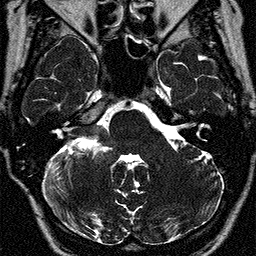
Routine MRI of the internal auditory meatuses and cerebellopontine angles, axial plane, 1 T, woman. The patient's left is on the viewer's right.
T2-weighted, slice 18 of 36 (counted upward, 0.7 mm apart).
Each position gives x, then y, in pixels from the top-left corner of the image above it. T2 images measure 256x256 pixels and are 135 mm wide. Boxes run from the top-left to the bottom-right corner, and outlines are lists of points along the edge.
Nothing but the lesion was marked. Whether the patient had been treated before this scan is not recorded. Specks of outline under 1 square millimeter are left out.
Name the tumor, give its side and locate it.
There is a right-sided vestibular schwannoma, outline [71,130], [71,134], [76,137], [83,137], [86,141], [97,140], [103,146], [113,147], [118,144], [116,140], [109,136], [107,131], [102,126], [97,124], [89,124], [87,126], [74,128]. Longest in-plane diameter 26 mm, perpendicular width 10 mm. It is darker than the cerebrospinal fluid.
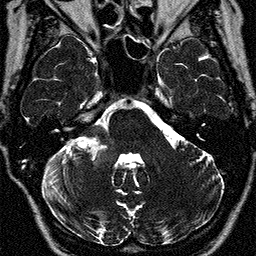
Slice 20 of 36.
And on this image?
The tumor on this image: outline [81,133], [81,136], [87,136], [90,138], [97,136], [100,142], [104,145], [114,144], [114,141], [110,139], [109,135], [107,134], [107,131], [103,127], [98,125], [89,127]. Longest in-plane diameter 18 mm, perpendicular width 8.9 mm.
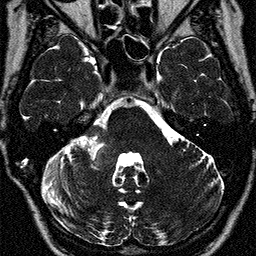
Slice 22 of 36.
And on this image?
The tumor on this image: outline [87,130], [88,136], [92,136], [92,137], [94,137], [95,135], [98,135], [99,137], [106,137], [107,136], [107,131], [97,125], [91,125], [89,127], [89,129]. Longest in-plane diameter 11 mm, perpendicular width 6.8 mm. Compared with the bright fluid it appears gray.
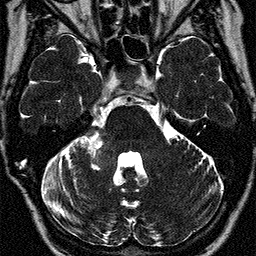
Slice 24 of 36.
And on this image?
The tumor on this image: outline [86,132], [87,136], [91,136], [94,134], [94,132], [96,130], [99,130], [99,133], [104,134], [104,130], [100,129], [97,126], [92,126]. Longest in-plane diameter 9.8 mm, perpendicular width 5.7 mm.
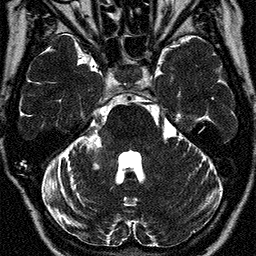
Slice 26 of 36.
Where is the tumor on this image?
The tumor on this image: box {"left": 85, "top": 126, "right": 96, "bottom": 137}. Longest in-plane diameter 7.1 mm, perpendicular width 3.4 mm.
These levels pass through the upper part of the tumor, which is 15 mm tall in all.